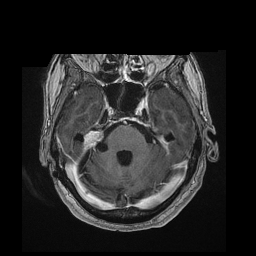
Axial MRI of the internal auditory canals at 1.5 T in a woman, from routine clinical care. The patient's right is on the left of the image.
Contrast-enhanced T1-weighted image, slice 45/116 from the bottom; slice spacing 1.5 mm.
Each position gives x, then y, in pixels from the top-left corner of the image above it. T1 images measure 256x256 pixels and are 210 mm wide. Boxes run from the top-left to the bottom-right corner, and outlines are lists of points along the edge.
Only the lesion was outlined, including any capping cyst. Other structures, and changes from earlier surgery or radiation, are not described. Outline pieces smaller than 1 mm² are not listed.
On the patient's right side there is an acoustic neuroma (vestibular schwannoma): outline [102,130], [98,130], [98,131], [91,130], [89,133], [86,133], [86,135], [84,136], [84,149], [85,150], [90,150], [99,144], [99,142], [104,137], [104,133], [102,132]. It measures 21 x 14 mm on this slice (longest diameter and the width at right angles to it). The lesion enhances.
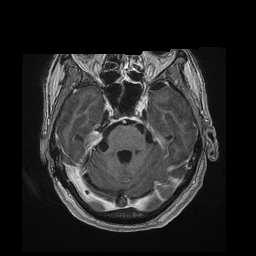
1.5 mm higher: slice 46/116.
Schwannoma, outline [103,135], [101,133], [99,133], [98,131], [91,132], [85,138], [84,150], [89,150], [89,149], [92,149], [95,146], [97,146], [103,139]. It measures 20 x 12 mm on this slice (longest diameter and the width at right angles to it). It enhances and is brighter than brain. This slice clips the upper edge of the tumor.
These levels pass through the upper part of a right acoustic neuroma (vestibular schwannoma) that spans 15 mm from bottom to top.